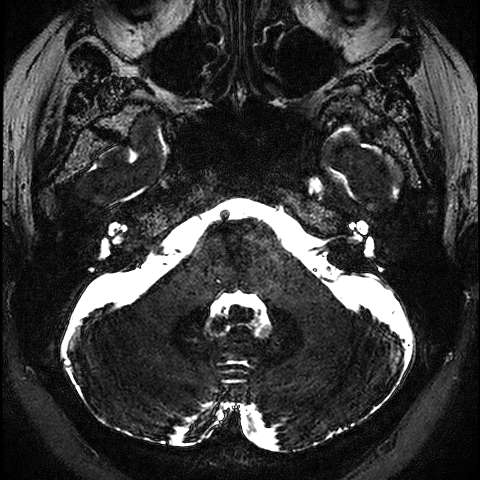
Routine MRI of the internal auditory meatuses and cerebellopontine angles, axial plane, 3 T, female patient. The patient's left is on the viewer's right.
T2-weighted 3D DRIVE, slice 20 of 47 (counted upward, 0.5 mm apart).
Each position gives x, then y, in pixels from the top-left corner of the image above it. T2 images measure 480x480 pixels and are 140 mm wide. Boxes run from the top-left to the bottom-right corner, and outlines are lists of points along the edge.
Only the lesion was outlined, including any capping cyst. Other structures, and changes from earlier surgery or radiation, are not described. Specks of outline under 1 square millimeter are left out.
There is a right-sided vestibular schwannoma (acoustic neuroma), outline (123 243), (124 250), (126 250), (128 252), (157 252), (161 249), (161 246), (158 242), (142 240), (142 239), (131 239), (131 240), (127 240). It measures 11 x 4.3 mm on this slice (longest diameter and the width at right angles to it). Compared with the bright fluid it appears gray.
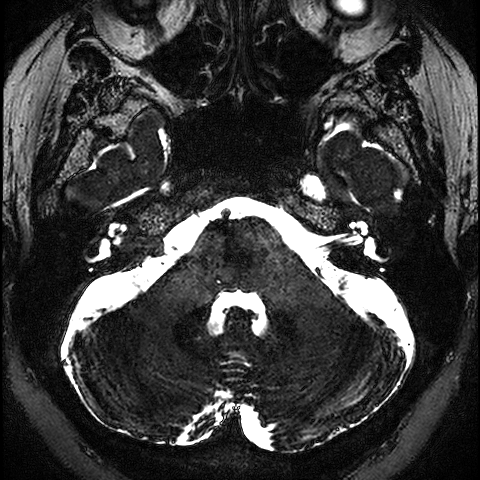
Slice 22 of 47, 1 mm higher.
Tumor: outline (120 245), (120 248), (125 252), (147 253), (147 254), (152 255), (153 257), (158 257), (162 255), (163 250), (164 250), (164 241), (160 239), (156 239), (156 238), (147 238), (147 237), (132 238), (129 240), (123 240). It measures 13 x 6.6 mm on this slice (longest diameter and the width at right angles to it).
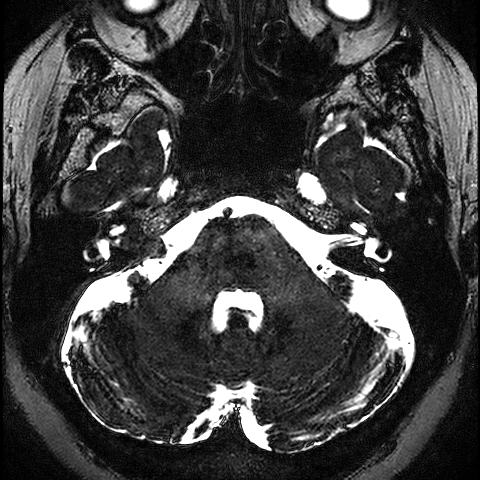
Slice 24 of 47, 1 mm higher.
Tumor: outline (122 242), (122 247), (124 249), (132 251), (140 256), (156 258), (156 257), (162 257), (166 255), (165 245), (163 240), (161 239), (145 239), (145 238), (139 238), (136 240), (125 239). It measures 13 x 6.4 mm on this slice (longest diameter and the width at right angles to it). It is darker than the cerebrospinal fluid.
These levels pass through the lower part of the tumor, which is 5.5 mm tall in all.